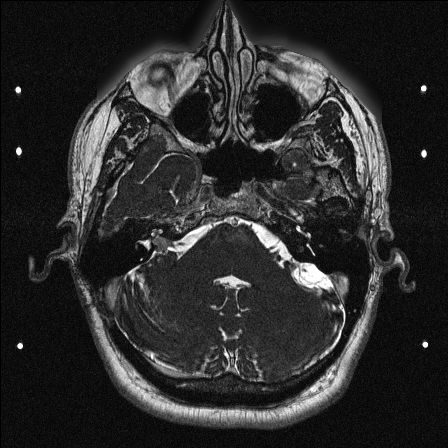
MRI through the posterior fossa, axial plane, 1.5 T. 47-year-old male patient; planning study for stereotactic radiosurgery. Anterior is up and the patient's left is on the viewer's right.
Slice 28 of 80, thin-slice T2-weighted CISS (1 mm spacing, numbered from below).
FINDINGS:
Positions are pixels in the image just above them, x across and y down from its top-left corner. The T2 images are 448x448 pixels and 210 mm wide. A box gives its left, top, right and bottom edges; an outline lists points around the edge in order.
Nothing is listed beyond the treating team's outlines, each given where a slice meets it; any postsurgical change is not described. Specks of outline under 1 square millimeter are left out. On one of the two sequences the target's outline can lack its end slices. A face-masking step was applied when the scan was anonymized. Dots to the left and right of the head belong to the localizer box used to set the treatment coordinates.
Right vestibular schwannoma (acoustic neuroma): box x1=152, y1=237, x2=168, y2=251. Longest in-plane diameter 7.8 mm, perpendicular width 7.3 mm. Compared with the bright fluid it appears gray.
Cochlea on the right, box x1=151, y1=229, x2=163, y2=237.
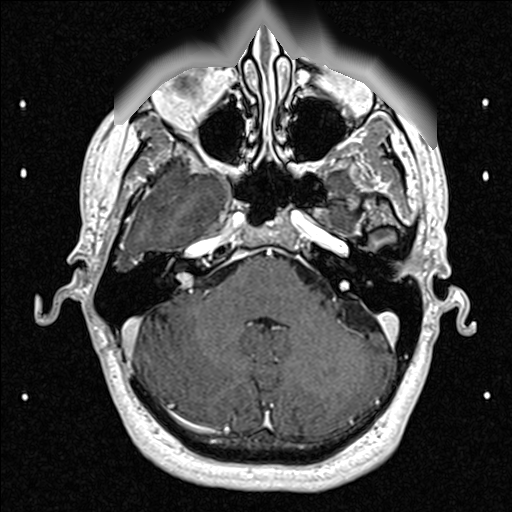
The matching contrast-enhanced T1-weighted 3D gradient-echo slice (44 of 160).
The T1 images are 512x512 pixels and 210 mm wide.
The tumor on this image: box x1=176, y1=273, x2=193, y2=289. Longest in-plane diameter 7.9 mm, perpendicular width 6.7 mm. Enhancement is strong and mostly uniform.
Cochlea on the right, 2 parts, box x1=174, y1=263, x2=183, y2=272; box x1=183, y1=264, x2=189, y2=269.
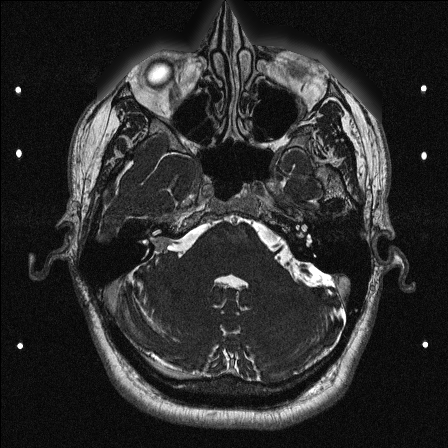
Slice 29 of 80, thin-slice T2-weighted CISS.
The tumor on this image: box x1=152, y1=237, x2=169, y2=251. Longest in-plane diameter 8.2 mm, perpendicular width 7.6 mm. Compared with the bright fluid it appears gray.
Cochlea on the right, box x1=152, y1=229, x2=162, y2=236.
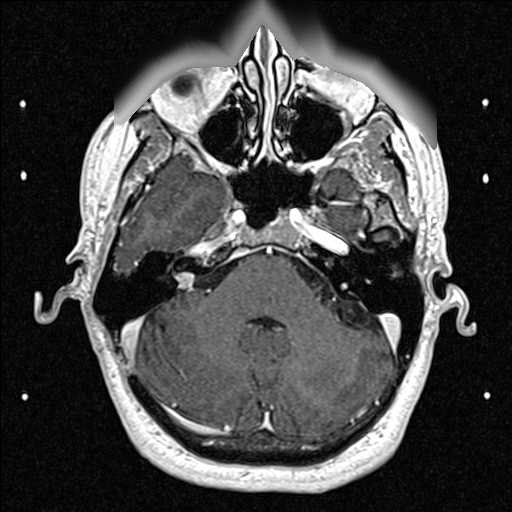
The matching contrast-enhanced T1-weighted 3D gradient-echo slice (45 of 160).
The tumor on this image: box x1=175, y1=272, x2=194, y2=289. Longest in-plane diameter 8.4 mm, perpendicular width 7.6 mm. It enhances strongly and fairly evenly.
Cochlea on the right, box x1=175, y1=264, x2=187, y2=272.
IMPRESSION:
These levels pass through the middle part of the tumor, which is 6 mm tall in all.
At its closest, the tumor reaches to within a millimeter of the cochlea.